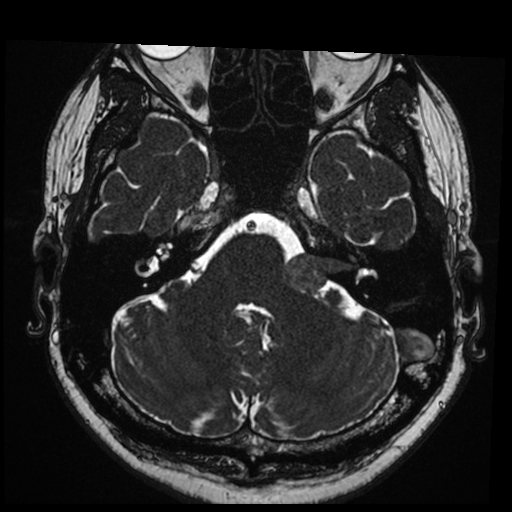
Axial 1.5 T MRI through the temporal bones and posterior fossa of a man; standard radiological display.
High-resolution T2-weighted (FIESTA) image, slice 62/116 from the bottom; slice spacing 0.5 mm.
FINDINGS:
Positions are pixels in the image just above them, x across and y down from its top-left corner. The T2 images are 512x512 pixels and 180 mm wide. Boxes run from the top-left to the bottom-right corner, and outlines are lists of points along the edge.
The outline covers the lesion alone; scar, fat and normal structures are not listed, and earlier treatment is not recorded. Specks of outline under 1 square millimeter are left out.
Left acoustic neuroma (vestibular schwannoma): outline (283 277), (293 290), (306 294), (315 294), (325 286), (329 274), (357 270), (357 267), (333 259), (320 258), (316 255), (299 254), (286 262), (283 269). On this slice it is 26 mm along its longest axis and 15 mm across. Its signal is lower than that of CSF on this sequence.
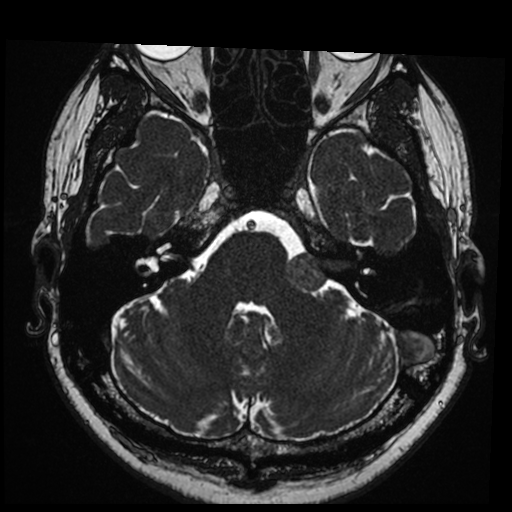
1 mm higher: slice 64/116.
Tumor: outline (286 276), (297 288), (313 292), (324 287), (327 282), (322 271), (323 268), (339 272), (349 269), (350 264), (337 260), (324 262), (310 254), (299 254), (287 264). On this slice it is 23 mm along its longest axis and 14 mm across.
Impression:
These levels pass through the upper part of the tumor, which is 16 mm tall in all.